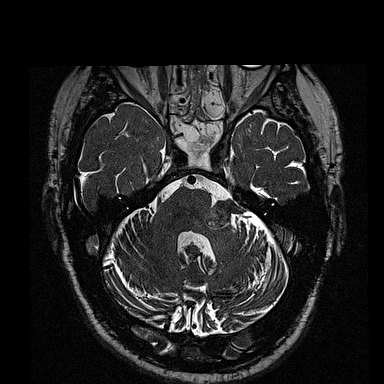
Routine clinical MRI of the inner ear region (axial, 3 T), male patient; right side of the patient on the left.
Heavily T2-weighted, slice 42 of 60 (counted upward, 0.5 mm apart).
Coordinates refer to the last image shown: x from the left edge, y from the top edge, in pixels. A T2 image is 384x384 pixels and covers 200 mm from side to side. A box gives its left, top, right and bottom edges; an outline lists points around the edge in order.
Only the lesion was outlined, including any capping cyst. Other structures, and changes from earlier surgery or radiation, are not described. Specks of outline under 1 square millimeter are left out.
On the patient's left side there is a vestibular schwannoma: box [204, 198, 245, 229]. On this slice it is 22 mm along its longest axis and 15 mm across. Its signal is lower than that of CSF on this sequence.
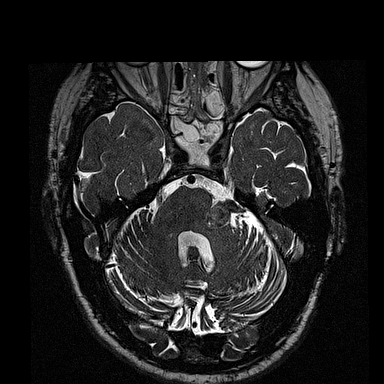
1 mm higher: slice 44/60.
Tumor: box [205, 200, 246, 229]. On this slice it is 22 mm along its longest axis and 14 mm across. Compared with the bright fluid it appears gray.
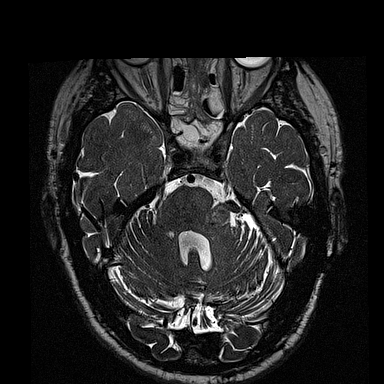
1 mm higher: slice 46/60.
Tumor: box [205, 200, 240, 228]. On this slice it is 20 mm along its longest axis and 11 mm across.
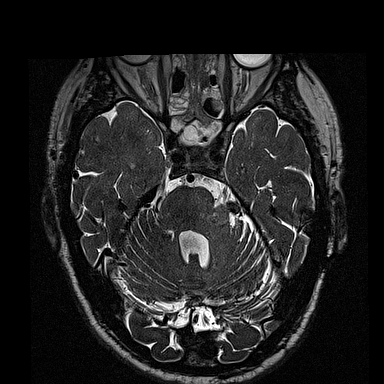
1 mm higher: slice 48/60.
Tumor: box [207, 202, 240, 226]. On this slice it is 19 mm along its longest axis and 10 mm across. Compared with the bright fluid it appears gray.
These levels pass through the upper part of a left vestibular schwannoma that spans 21 mm from bottom to top.